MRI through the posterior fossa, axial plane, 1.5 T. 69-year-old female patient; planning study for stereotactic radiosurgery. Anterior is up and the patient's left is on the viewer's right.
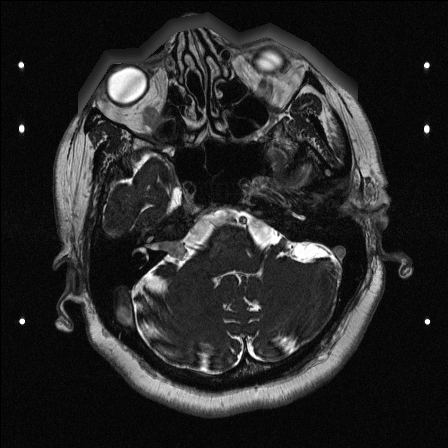
Slice 30 of 80, CISS (1.5 mm spacing, numbered from below).
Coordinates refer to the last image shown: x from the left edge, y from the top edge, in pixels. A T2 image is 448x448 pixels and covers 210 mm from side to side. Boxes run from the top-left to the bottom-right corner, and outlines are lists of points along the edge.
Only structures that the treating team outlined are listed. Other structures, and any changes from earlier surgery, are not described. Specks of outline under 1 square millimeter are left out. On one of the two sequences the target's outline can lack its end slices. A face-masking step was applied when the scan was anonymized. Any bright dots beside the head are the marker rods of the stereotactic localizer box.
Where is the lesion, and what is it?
On the patient's right side there is a vestibular schwannoma (acoustic neuroma): outline (186 251), (184 257), (179 259), (174 258), (171 256), (167 251), (158 249), (157 246), (158 243), (162 241), (177 241), (183 243), (185 247). Longest in-plane diameter 14 mm, perpendicular width 8.3 mm. It is darker than the cerebrospinal fluid.
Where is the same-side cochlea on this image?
Cochlea on the right, box {"x1": 147, "y1": 236, "x2": 154, "y2": 243}.
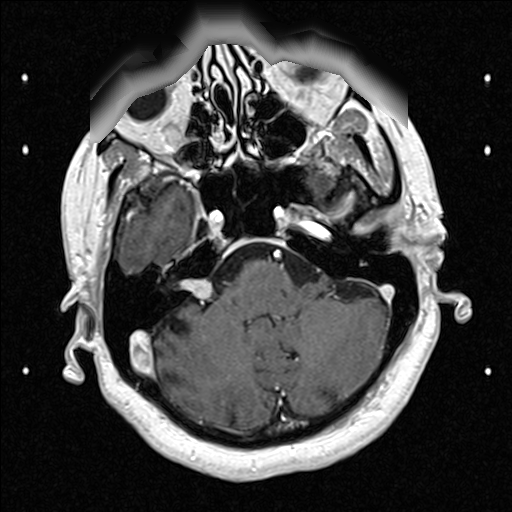
Contrast-enhanced T1-weighted image at about the same level (slice 34 of 120).
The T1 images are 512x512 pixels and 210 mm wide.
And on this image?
Schwannoma, outline (213 291), (210 297), (206 300), (199 299), (195 296), (191 292), (181 288), (180 282), (185 279), (203 279), (209 282), (212 286). Longest in-plane diameter 14 mm, perpendicular width 8 mm. It enhances strongly and fairly evenly.
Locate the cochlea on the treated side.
Cochlea on the right, box {"x1": 168, "y1": 274, "x2": 176, "y2": 281}.
Largest axial size 14 x 8 mm, craniocaudal extent 10 mm, volume 0.51 cm³ (from the T1 outlines on all slices).
At their closest over all slices, the outlines of the tumor and the cochlea are 3 mm apart.